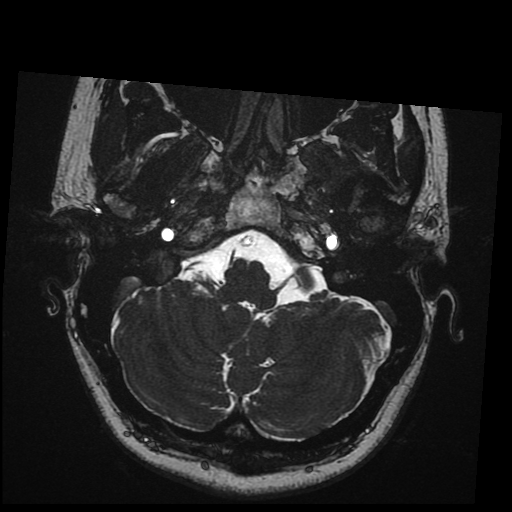
Axial 1.5 T MRI through the temporal bones and posterior fossa of a woman; standard radiological display.
Slice 18 of 68, high-resolution T2-weighted (FIESTA) (0.5 mm spacing, numbered from below).
Findings:
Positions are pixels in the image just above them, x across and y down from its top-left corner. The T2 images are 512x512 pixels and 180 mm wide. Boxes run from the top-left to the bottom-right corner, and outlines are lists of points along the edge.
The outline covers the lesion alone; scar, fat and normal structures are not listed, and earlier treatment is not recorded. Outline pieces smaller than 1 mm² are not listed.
Left vestibular schwannoma: outline [300,266], [297,269], [296,274], [300,278], [300,281], [303,285], [303,288], [305,290], [310,290], [311,288], [313,288], [313,285], [314,285], [313,277], [312,277], [307,266]. On this slice it is 9.1 mm along its longest axis and 5.1 mm across. It is darker than the cerebrospinal fluid.
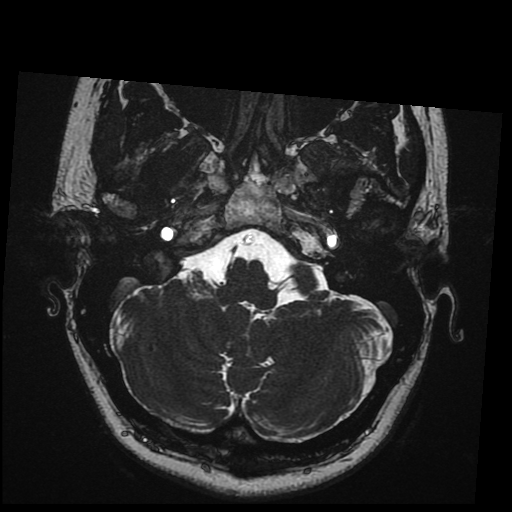
Slice 20 of 68.
The tumor on this image: outline [299,262], [292,266], [292,269], [294,271], [293,280], [295,282], [295,286], [297,290], [302,294], [302,296], [305,297], [311,291], [313,291], [313,289], [318,285], [318,281], [311,267], [307,264], [302,264]. On this slice it is 12 mm along its longest axis and 8.6 mm across. It is darker than the cerebrospinal fluid.
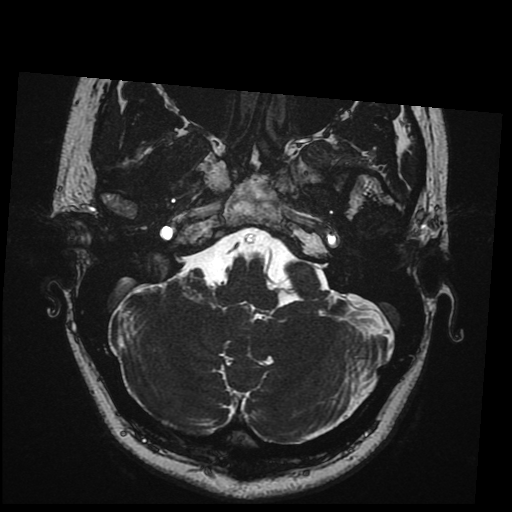
Slice 22 of 68.
The tumor on this image: outline [287,262], [284,271], [288,275], [291,285], [294,288], [297,296], [302,299], [318,299], [321,294], [320,282], [313,267], [303,260], [296,262]. On this slice it is 17 mm along its longest axis and 11 mm across. Its signal is lower than that of CSF on this sequence.
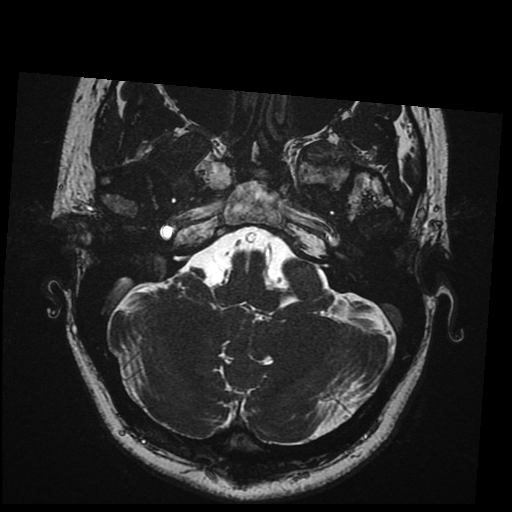
Slice 24 of 68.
The tumor on this image: outline [285,260], [282,264], [283,275], [289,280], [291,290], [298,300], [305,302], [315,300], [320,297], [323,285], [318,276], [316,267], [310,262], [301,259], [289,258]. On this slice it is 18 mm along its longest axis and 13 mm across. Compared with the bright fluid it appears gray.
Summary:
These levels pass through the lower part of the tumor, which is 20 mm tall in all.